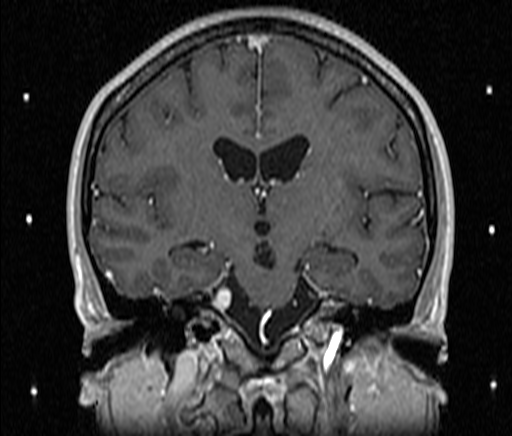
Stereotactic planning MRI (1.5 T), 43-year-old female patient, reformatted in the coronal plane from axial slices. Superior is up; the patient's left is on the viewer's right.
Contrast-enhanced T1-weighted 3D gradient-echo, coronal plane 1 of 3, front to back.
Findings:
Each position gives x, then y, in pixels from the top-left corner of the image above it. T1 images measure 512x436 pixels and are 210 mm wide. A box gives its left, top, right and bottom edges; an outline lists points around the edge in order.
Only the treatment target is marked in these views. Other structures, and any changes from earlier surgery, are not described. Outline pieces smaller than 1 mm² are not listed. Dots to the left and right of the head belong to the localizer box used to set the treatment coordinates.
Vestibular schwannoma on the right, box (x1=212 y1=288 x2=231 y2=312). It measures 7.8 mm from side to side and 9.8 mm from top to bottom in this plane. It is bright after contrast.
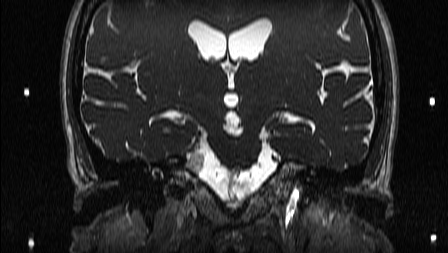
Thin-slice T2-weighted CISS, same coronal plane.
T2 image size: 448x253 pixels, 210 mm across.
Tumor: box (x1=187 y1=152 x2=204 y2=174). It measures 8 mm from side to side and 10 mm from top to bottom in this plane. Its signal is lower than that of CSF on this sequence.
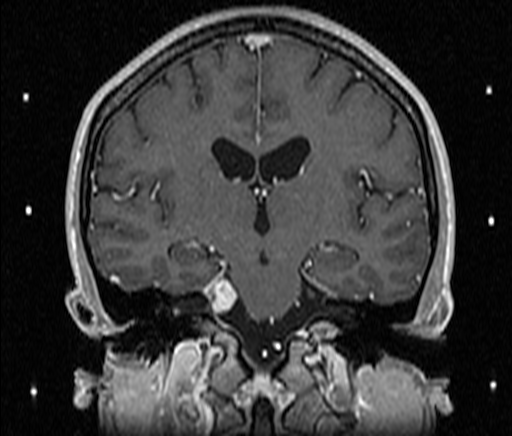
Contrast-enhanced T1-weighted 3D gradient-echo, coronal plane 2 of 3, front to back.
Tumor: box (x1=208 y1=279 x2=237 y2=316). It measures 12 mm from side to side and 15 mm from top to bottom in this plane.
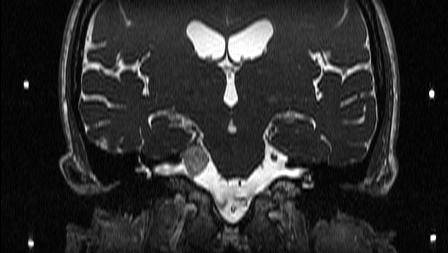
Thin-slice T2-weighted CISS, same coronal plane.
Tumor: box (x1=184 y1=145 x2=209 y2=177). It measures 12 mm from side to side and 15 mm from top to bottom in this plane. Compared with the bright fluid it appears gray.
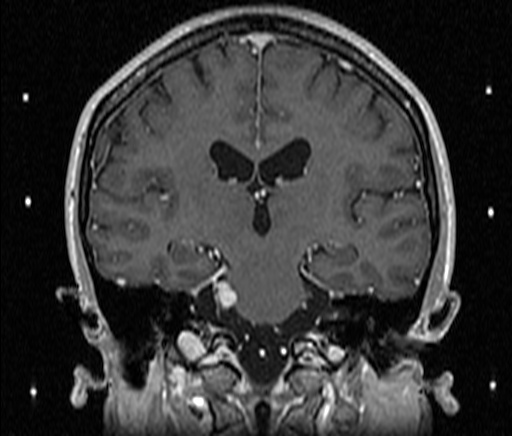
Contrast-enhanced T1-weighted 3D gradient-echo, coronal plane 3 of 3, front to back.
Tumor: box (x1=214 y1=282 x2=237 y2=310). It measures 9.4 mm from side to side and 11 mm from top to bottom in this plane. It is bright after contrast.
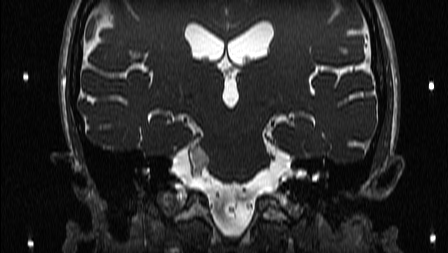
Thin-slice T2-weighted CISS, same coronal plane.
Tumor: box (x1=189 y1=147 x2=209 y2=172). It measures 9.4 mm from side to side and 12 mm from top to bottom in this plane. Its signal is lower than that of CSF on this sequence.
IMPRESSION:
Overall extent on T1: 13 mm transverse, 16 mm anteroposterior, 16 mm craniocaudal. Volume 1.1 cm³.